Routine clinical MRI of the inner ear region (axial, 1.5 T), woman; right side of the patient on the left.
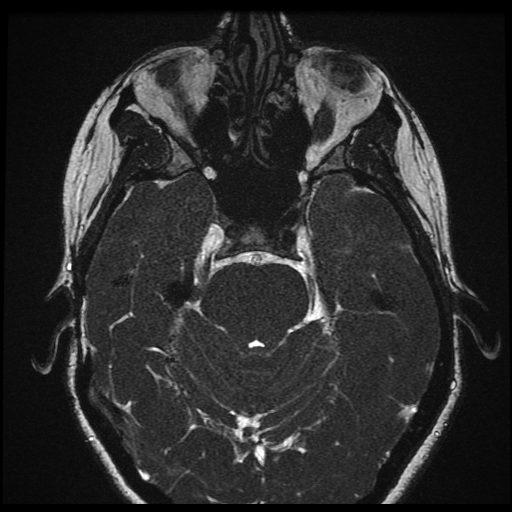
Slice 62 of 84, FIESTA (0.5 mm spacing, numbered from below).
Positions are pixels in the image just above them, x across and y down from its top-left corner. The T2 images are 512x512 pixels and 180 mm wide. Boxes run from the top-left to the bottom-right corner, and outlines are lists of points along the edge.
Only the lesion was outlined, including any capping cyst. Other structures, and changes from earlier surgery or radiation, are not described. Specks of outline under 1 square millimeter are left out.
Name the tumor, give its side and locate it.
On the patient's right side there is a vestibular schwannoma (acoustic neuroma): box [190, 288, 202, 301]. It measures 4.8 x 3.9 mm on this slice (longest diameter and the width at right angles to it).
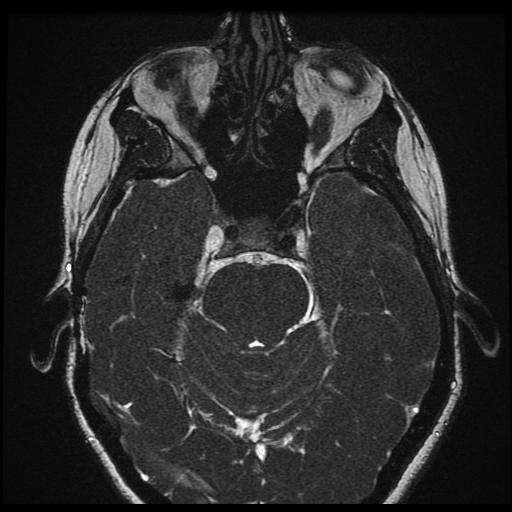
Slice 64 of 84, 1 mm higher.
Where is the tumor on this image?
Tumor: box [191, 289, 201, 300]. It measures 4.1 x 3.6 mm on this slice (longest diameter and the width at right angles to it).
These levels pass through the upper part of the tumor, which is 20 mm tall in all.